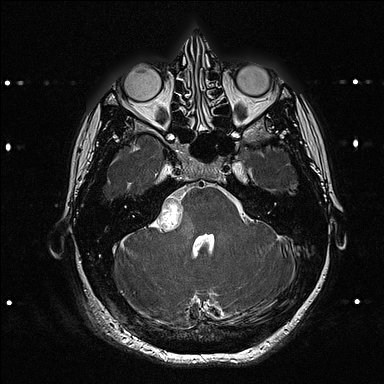
39-year-old woman. Axial 1.5 T MRI through the skull base and posterior fossa, done to plan Gamma Knife treatment; right side of the patient on the left.
High-resolution T2-weighted image, slice 21/40 from the bottom; slice spacing 1.5 mm.
FINDINGS:
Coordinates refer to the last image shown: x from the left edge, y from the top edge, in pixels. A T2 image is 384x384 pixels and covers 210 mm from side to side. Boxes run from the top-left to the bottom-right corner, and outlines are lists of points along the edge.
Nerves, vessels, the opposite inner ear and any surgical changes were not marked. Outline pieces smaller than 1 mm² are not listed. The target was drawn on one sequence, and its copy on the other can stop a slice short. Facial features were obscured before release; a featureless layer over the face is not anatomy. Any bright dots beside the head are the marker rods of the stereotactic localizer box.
On the patient's right side there is a vestibular schwannoma: outline [182, 203], [184, 207], [183, 214], [178, 225], [167, 231], [158, 226], [156, 218], [160, 212], [165, 199], [173, 198], [178, 199]. It measures 18 x 14 mm on this slice (longest diameter and the width at right angles to it).
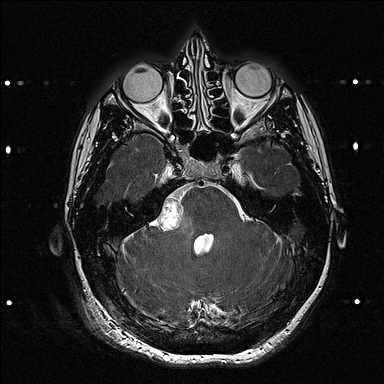
High-resolution T2-weighted, one slice higher (22/40).
Tumor: outline [173, 197], [182, 205], [183, 213], [176, 227], [171, 229], [165, 230], [158, 223], [157, 218], [161, 212], [164, 200], [167, 198]. It measures 18 x 13 mm on this slice (longest diameter and the width at right angles to it).
Summary:
These levels pass through the middle part of the tumor, which is 27 mm tall in all.